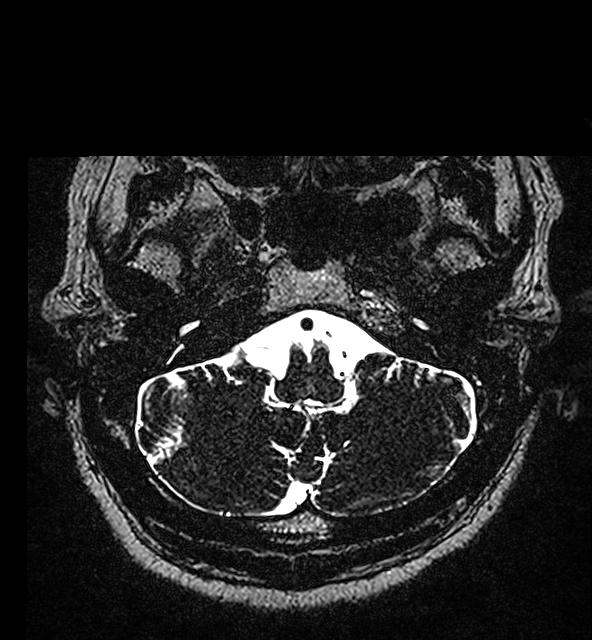
Routine clinical MRI of the inner ear region (axial, 1.5 T), male patient; right side of the patient on the left.
Slice 32 of 72, T2-weighted 3D SPACE (0.6 mm spacing, numbered from below).
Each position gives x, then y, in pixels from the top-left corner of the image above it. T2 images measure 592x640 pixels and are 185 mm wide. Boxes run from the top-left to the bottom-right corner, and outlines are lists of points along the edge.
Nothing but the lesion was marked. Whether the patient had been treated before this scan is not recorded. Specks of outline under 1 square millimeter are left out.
There is a right-sided vestibular schwannoma, box {"left": 229, "top": 346, "right": 247, "bottom": 365}. Longest in-plane diameter 6.1 mm, perpendicular width 5.8 mm.
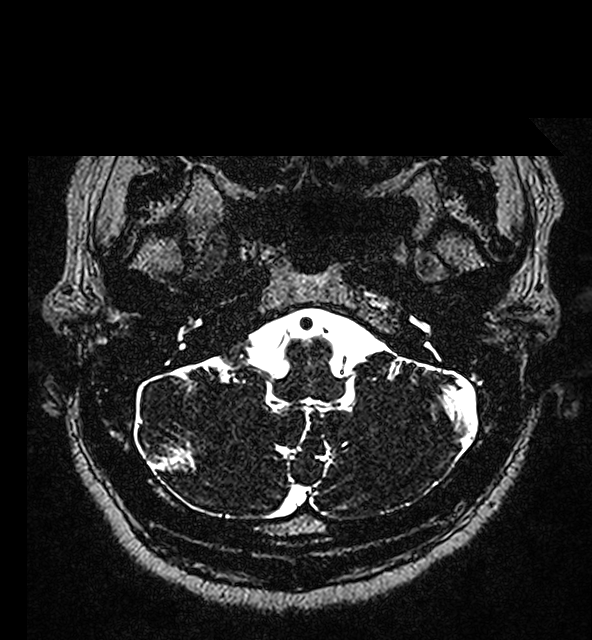
1.2 mm higher: slice 34/72.
The tumor on this image: box {"left": 223, "top": 338, "right": 248, "bottom": 368}. Longest in-plane diameter 10 mm, perpendicular width 8.1 mm. It is darker than the cerebrospinal fluid.
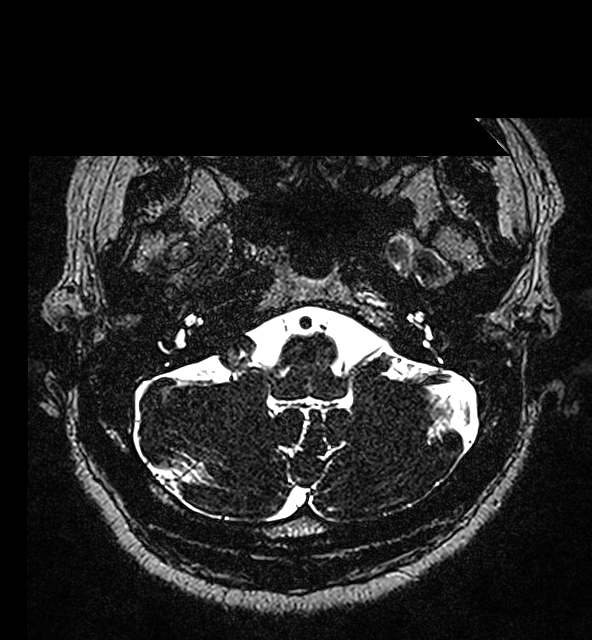
1.2 mm higher: slice 36/72.
The tumor on this image: box {"left": 219, "top": 334, "right": 256, "bottom": 371}. Longest in-plane diameter 12 mm, perpendicular width 11 mm.
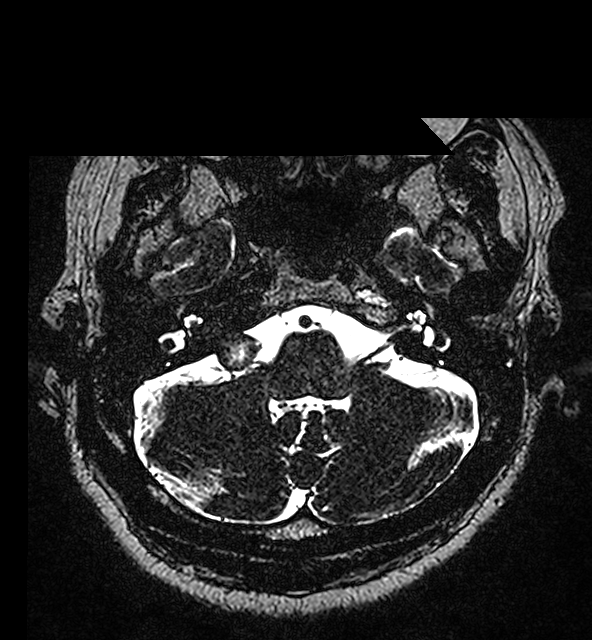
1.2 mm higher: slice 38/72.
The tumor on this image: box {"left": 192, "top": 325, "right": 262, "bottom": 372}. Longest in-plane diameter 23 mm, perpendicular width 13 mm.
Right vestibular schwannoma, 23 x 13 mm at its widest on T2, 13 mm craniocaudally; volume 1.4 cm³.